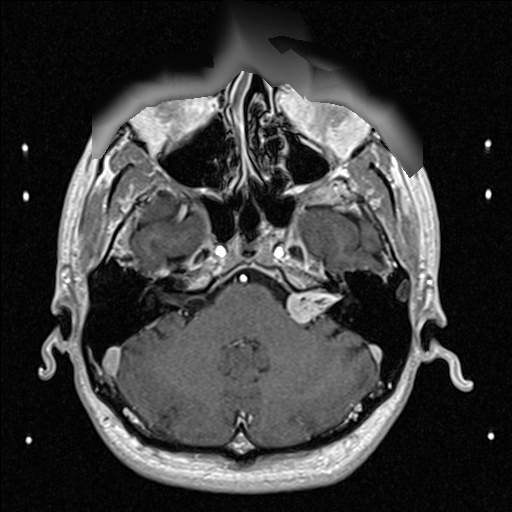
54-year-old man. Axial 1.5 T MRI through the skull base and posterior fossa, done to plan Gamma Knife treatment; right side of the patient on the left.
Contrast-enhanced T1-weighted image, slice 32/120 from the bottom; slice spacing 1.5 mm.
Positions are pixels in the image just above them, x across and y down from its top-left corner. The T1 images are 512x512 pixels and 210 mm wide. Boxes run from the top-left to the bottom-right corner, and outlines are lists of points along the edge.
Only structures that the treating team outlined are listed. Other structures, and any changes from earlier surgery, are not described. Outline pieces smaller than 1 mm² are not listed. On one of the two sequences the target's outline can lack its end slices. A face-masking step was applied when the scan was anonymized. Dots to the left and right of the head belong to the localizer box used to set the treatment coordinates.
There is a left-sided vestibular schwannoma, box left=287, top=289, right=338, bottom=324. It measures 21 x 13 mm on this slice (longest diameter and the width at right angles to it). It enhances and is brighter than brain.
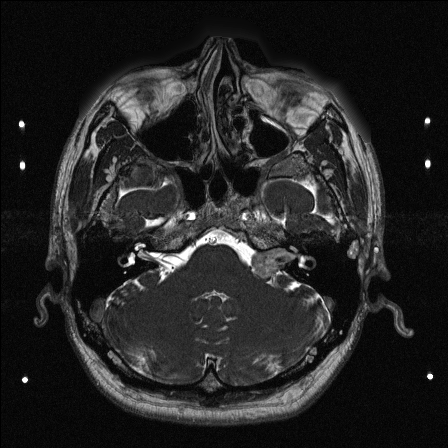
The matching thin-slice T2-weighted CISS slice (19 of 80).
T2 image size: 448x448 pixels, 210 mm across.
Tumor: box left=251, top=248, right=296, bottom=278. It measures 21 x 12 mm on this slice (longest diameter and the width at right angles to it). Its signal is lower than that of CSF on this sequence.
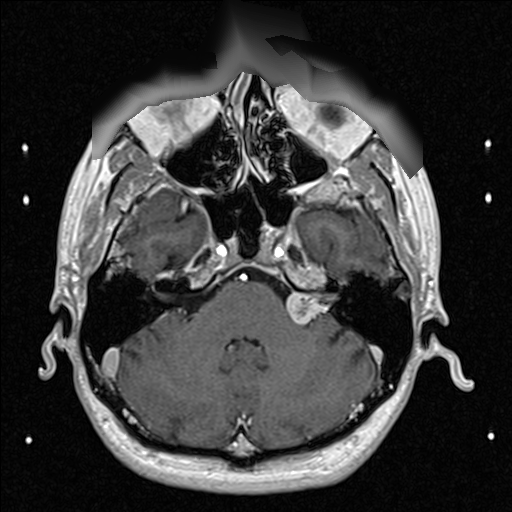
Next slice up, contrast-enhanced T1-weighted (33 of 120).
Tumor: box left=287, top=292, right=326, bottom=325. It measures 16 x 14 mm on this slice (longest diameter and the width at right angles to it). It enhances and is brighter than brain.
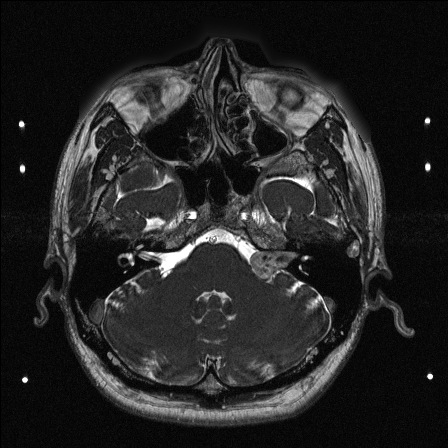
The matching thin-slice T2-weighted CISS slice (20 of 80).
Tumor: box left=251, top=250, right=288, bottom=279. It measures 18 x 13 mm on this slice (longest diameter and the width at right angles to it). It is darker than the cerebrospinal fluid.
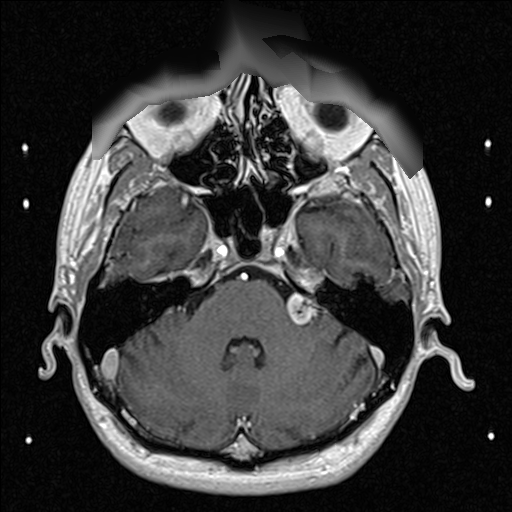
Next slice up, contrast-enhanced T1-weighted (34 of 120).
Tumor: box left=287, top=293, right=318, bottom=325. It measures 13 x 12 mm on this slice (longest diameter and the width at right angles to it). It enhances unevenly, with darker areas inside.
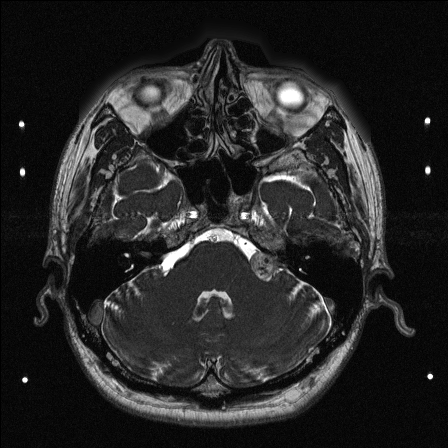
The matching thin-slice T2-weighted CISS slice (21 of 80).
Tumor: box left=251, top=252, right=281, bottom=279. It measures 14 x 13 mm on this slice (longest diameter and the width at right angles to it).
The tumor is at its widest on T1 slice 32: 21 x 13 mm. Over all slices it is 14 mm tall, with a volume of 1.4 cm³.